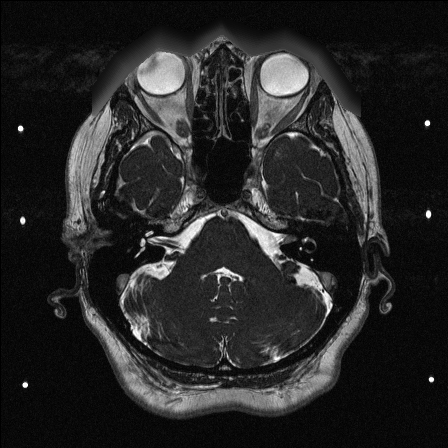
Stereotactic planning MRI (1.5 T), axial, 56-year-old female patient. Standard radiological display.
CISS image, slice 36/80 from the bottom; slice spacing 1 mm.
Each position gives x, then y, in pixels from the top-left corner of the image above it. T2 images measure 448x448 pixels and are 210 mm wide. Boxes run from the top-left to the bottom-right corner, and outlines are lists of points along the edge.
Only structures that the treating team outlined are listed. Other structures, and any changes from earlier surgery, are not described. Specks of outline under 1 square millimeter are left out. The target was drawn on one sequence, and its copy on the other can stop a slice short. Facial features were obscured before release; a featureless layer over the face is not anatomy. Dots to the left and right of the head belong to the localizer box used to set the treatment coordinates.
There is a left-sided vestibular schwannoma, box {"left": 282, "top": 235, "right": 294, "bottom": 244}. Longest in-plane diameter 6 mm, perpendicular width 4.4 mm.
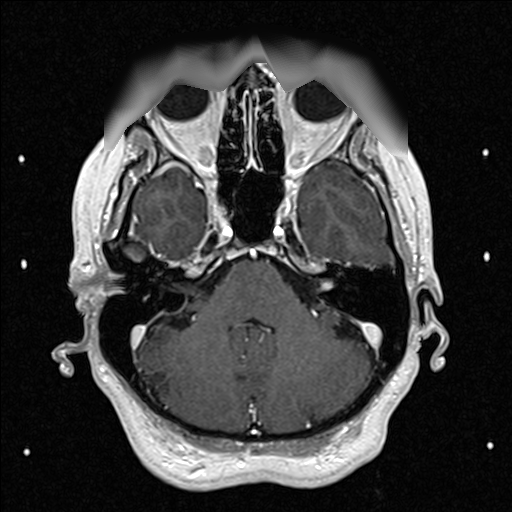
The matching T1-weighted with contrast slice (39 of 160).
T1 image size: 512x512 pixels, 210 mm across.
Schwannoma, box {"left": 320, "top": 281, "right": 334, "bottom": 291}. Longest in-plane diameter 6 mm, perpendicular width 4.3 mm. It enhances and is brighter than brain.
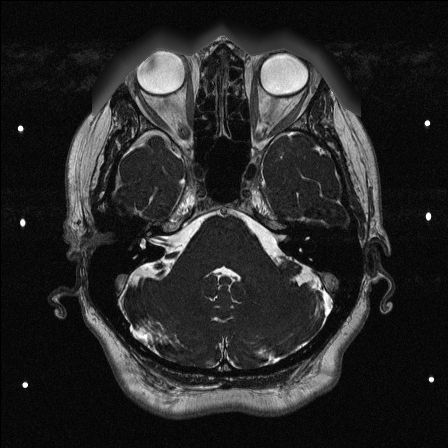
Next slice up, CISS (37 of 80).
Schwannoma, box {"left": 285, "top": 236, "right": 290, "bottom": 242}. Longest in-plane diameter 2.7 mm, perpendicular width 2.4 mm.
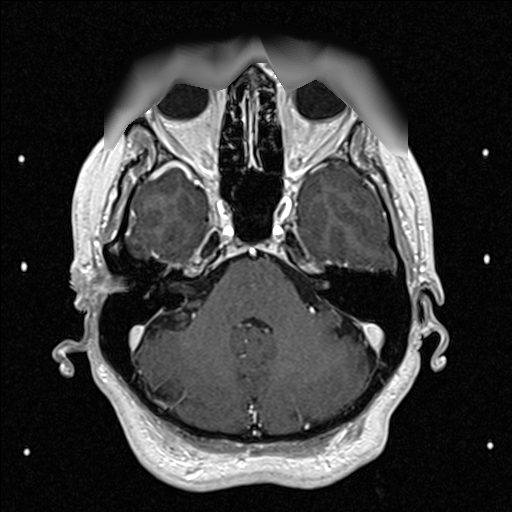
The matching T1-weighted with contrast slice (40 of 160).
Schwannoma, box {"left": 323, "top": 282, "right": 328, "bottom": 288}. Longest in-plane diameter 2.5 mm, perpendicular width 2.2 mm. The tumor's outline ends on this slice.
These levels pass through the upper part of the tumor, which is 6 mm tall in all.